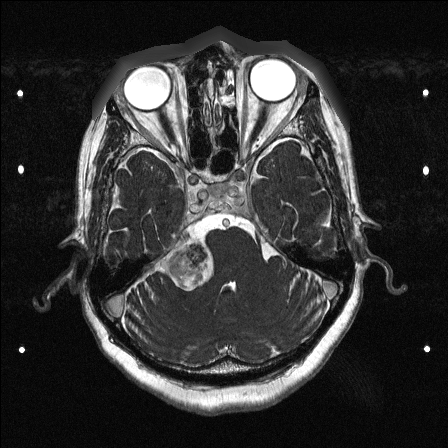
Axial MRI of the head at 1.5 T in a 75-year-old woman, acquired for Gamma Knife radiosurgery planning. The patient's right is on the left of the image.
Heavily T2-weighted 3D CISS, slice 34 of 80 (counted upward, 1.5 mm apart).
FINDINGS:
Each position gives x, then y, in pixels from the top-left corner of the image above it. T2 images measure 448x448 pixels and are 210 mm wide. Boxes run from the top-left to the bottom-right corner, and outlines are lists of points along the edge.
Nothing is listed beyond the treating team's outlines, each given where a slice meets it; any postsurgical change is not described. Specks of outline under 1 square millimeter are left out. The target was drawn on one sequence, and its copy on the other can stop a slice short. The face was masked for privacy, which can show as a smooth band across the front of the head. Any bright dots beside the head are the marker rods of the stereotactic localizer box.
Right vestibular schwannoma (acoustic neuroma): outline (211,251), (214,273), (203,285), (192,291), (186,291), (177,286), (168,275), (167,266), (170,253), (188,240), (200,240). Longest in-plane diameter 25 mm, perpendicular width 22 mm.
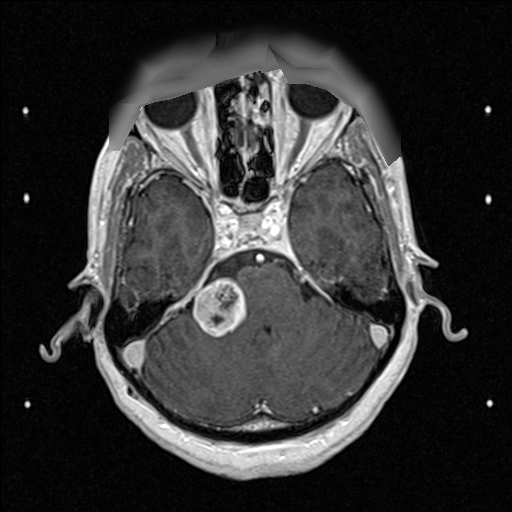
Contrast-enhanced T1-weighted image at about the same level (slice 45 of 120).
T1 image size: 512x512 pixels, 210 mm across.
The tumor on this image: outline (218,338), (204,332), (194,318), (194,302), (197,294), (204,287), (218,279), (230,278), (236,282), (243,291), (246,316), (234,330). Longest in-plane diameter 25 mm, perpendicular width 22 mm. Enhancement is heterogeneous, with some poorly enhancing parts.
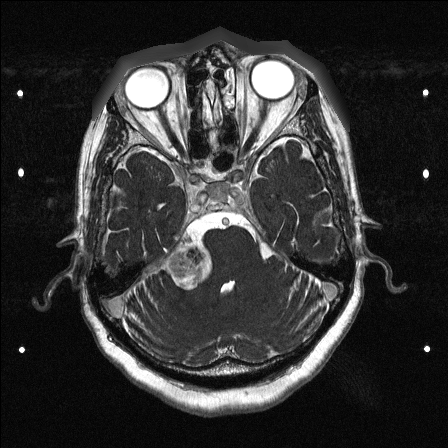
Next slice up, heavily T2-weighted 3D CISS (35 of 80).
The tumor on this image: outline (201,243), (211,257), (210,273), (203,282), (192,290), (185,290), (177,286), (168,272), (168,257), (174,250), (185,244). Longest in-plane diameter 23 mm, perpendicular width 21 mm.
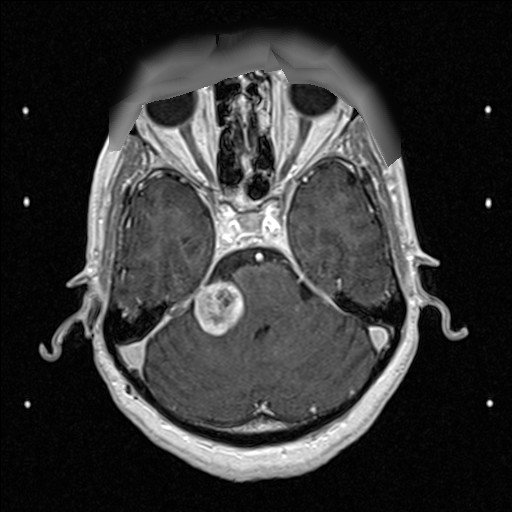
Contrast-enhanced T1-weighted image at about the same level (slice 46 of 120).
The tumor on this image: outline (215,282), (233,283), (242,294), (245,306), (243,314), (237,324), (219,336), (204,331), (194,314), (194,298), (201,290). Longest in-plane diameter 23 mm, perpendicular width 21 mm.
IMPRESSION:
These levels pass through the upper part of the tumor, which is 22 mm tall in all.